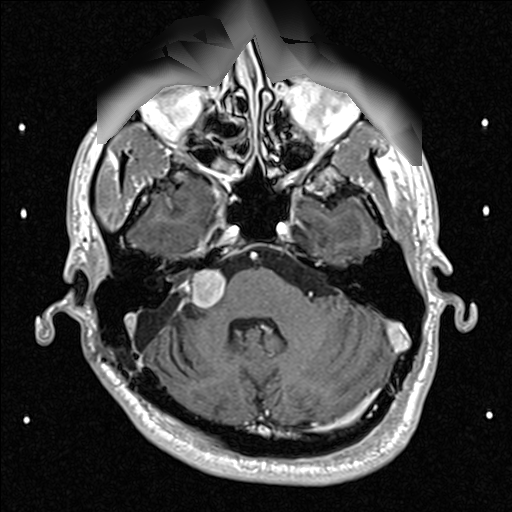
Axial MRI of the head at 1.5 T in a 37-year-old male patient, acquired for Gamma Knife radiosurgery planning. The patient's right is on the left of the image.
T1-weighted with contrast image, slice 47/120 from the bottom; slice spacing 1.5 mm.
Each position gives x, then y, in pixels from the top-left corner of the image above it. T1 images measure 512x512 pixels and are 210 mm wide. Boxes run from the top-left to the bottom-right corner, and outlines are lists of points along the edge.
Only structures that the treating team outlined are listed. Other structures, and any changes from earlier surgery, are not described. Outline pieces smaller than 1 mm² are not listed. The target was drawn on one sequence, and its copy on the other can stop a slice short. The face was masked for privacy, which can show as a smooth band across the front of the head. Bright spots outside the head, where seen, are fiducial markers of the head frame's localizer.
Acoustic neuroma (vestibular schwannoma) on the right, box (x1=192 y1=270 x2=225 y2=308). On this slice it is 17 mm along its longest axis and 14 mm across. Enhancement is strong and mostly uniform.
The right cochlea: box (x1=167 y1=267 x2=174 y2=272).
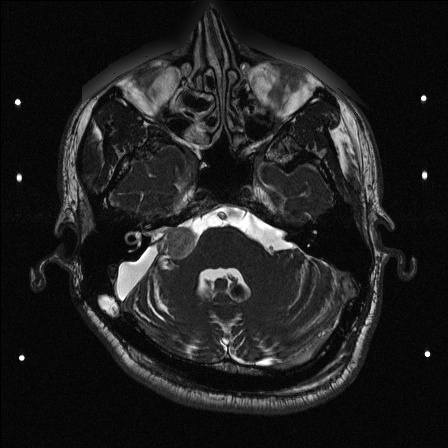
The matching CISS slice (33 of 80).
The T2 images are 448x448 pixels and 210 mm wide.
The tumor on this image: box (x1=167 y1=227 x2=196 y2=260). On this slice it is 17 mm along its longest axis and 14 mm across. Its signal is lower than that of CSF on this sequence.
The right cochlea: box (x1=145 y1=224 x2=151 y2=229).
This level passes through the middle part of a right acoustic neuroma (vestibular schwannoma) that spans 20 mm from bottom to top.
The shortest distance from the tumor to the cochlea, over all slices, is 6.5 mm.